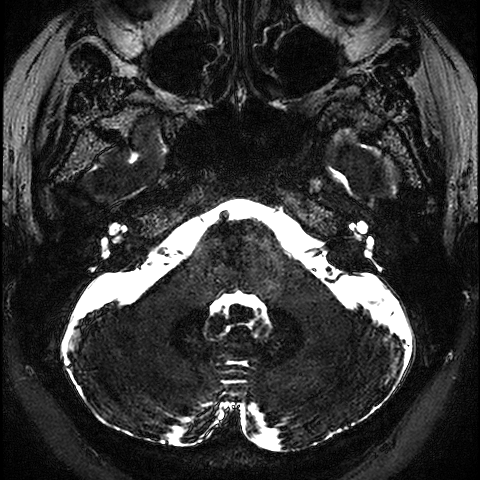
Axial 3 T MRI through the temporal bones and posterior fossa of a woman; standard radiological display.
T2-weighted 3D DRIVE image, slice 19/47 from the bottom; slice spacing 0.5 mm.
FINDINGS:
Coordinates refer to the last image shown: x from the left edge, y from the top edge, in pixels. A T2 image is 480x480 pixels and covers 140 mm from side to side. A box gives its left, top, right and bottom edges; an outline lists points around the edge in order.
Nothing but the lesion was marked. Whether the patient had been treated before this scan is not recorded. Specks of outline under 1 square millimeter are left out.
On the patient's right side there is a vestibular schwannoma: box (x1=124 y1=238 x2=142 y2=247). Longest in-plane diameter 5.6 mm, perpendicular width 2.7 mm. The tumor's outline begins on this slice and continues upward.
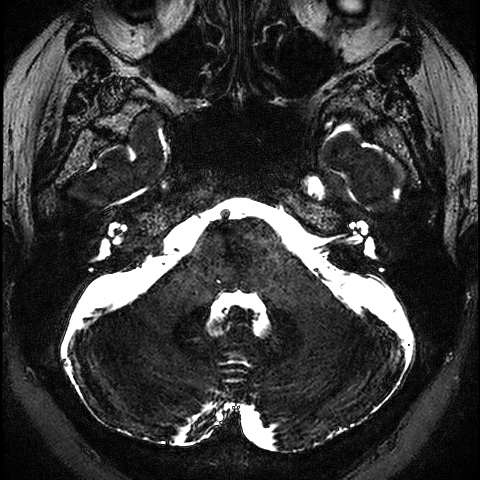
Slice 21 of 47.
The tumor on this image: box (x1=122 y1=239 x2=164 y2=256). Longest in-plane diameter 12 mm, perpendicular width 5.2 mm. It is darker than the cerebrospinal fluid.
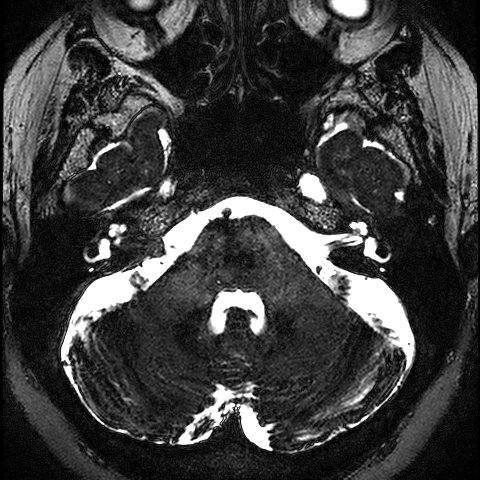
Slice 23 of 47.
The tumor on this image: box (x1=121 y1=237 x2=165 y2=256). Longest in-plane diameter 13 mm, perpendicular width 6.4 mm.
IMPRESSION:
These levels pass through the lower part of a right vestibular schwannoma that spans 5.5 mm from bottom to top.